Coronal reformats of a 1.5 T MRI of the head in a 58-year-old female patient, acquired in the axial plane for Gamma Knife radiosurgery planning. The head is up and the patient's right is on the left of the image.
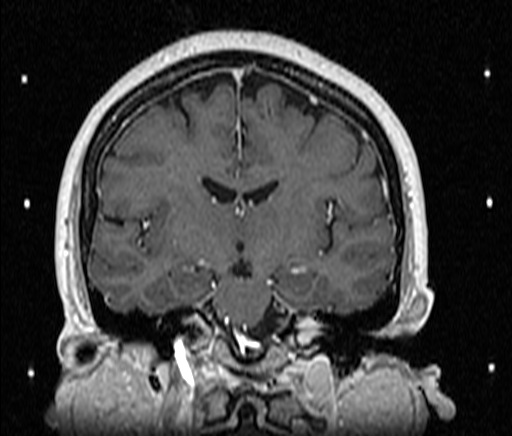
Coronal view 1/3 (anterior first), post-gadolinium T1-weighted.
Findings:
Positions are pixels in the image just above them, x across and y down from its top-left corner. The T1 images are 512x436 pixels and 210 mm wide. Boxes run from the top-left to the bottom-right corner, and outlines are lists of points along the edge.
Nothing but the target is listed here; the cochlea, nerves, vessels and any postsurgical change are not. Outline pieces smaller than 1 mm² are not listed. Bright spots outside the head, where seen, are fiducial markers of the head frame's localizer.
There is a left-sided vestibular schwannoma (acoustic neuroma), 2 parts, box x1=297, y1=316, x2=322, y2=346; box x1=280, y1=321, x2=287, y2=324. It enhances strongly and fairly evenly.
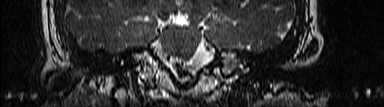
High-resolution T2-weighted, same coronal plane.
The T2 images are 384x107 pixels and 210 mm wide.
Tumor: 2 parts, box x1=222, y1=54, x2=240, y2=77; box x1=209, y1=58, x2=214, y2=60. Compared with the bright fluid it appears gray.
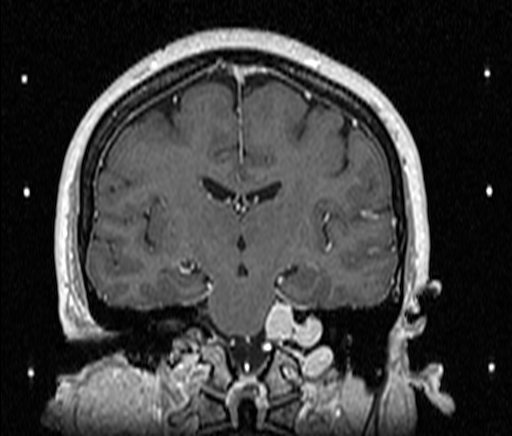
Coronal view 2/3 (anterior first), post-gadolinium T1-weighted.
Tumor: box x1=265, y1=303, x2=322, y2=347. It measures 23 mm from side to side and 18 mm from top to bottom in this plane. It is bright after contrast.
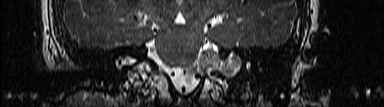
High-resolution T2-weighted, same coronal plane.
Tumor: box x1=198, y1=45, x2=240, y2=78. It measures 23 mm from side to side and 18 mm from top to bottom in this plane.
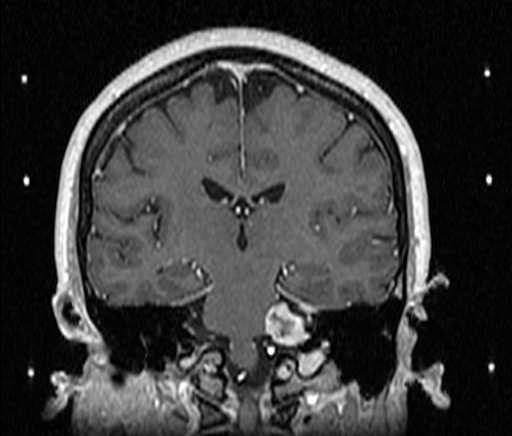
Coronal view 3/3 (anterior first), post-gadolinium T1-weighted.
Tumor: box x1=264, y1=303, x2=310, y2=347. It measures 19 mm from side to side and 18 mm from top to bottom in this plane. It enhances unevenly, with darker areas inside.
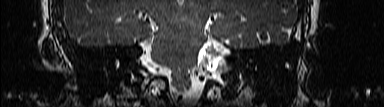
High-resolution T2-weighted, same coronal plane.
Tumor: box x1=197, y1=44, x2=231, y2=77. It measures 19 mm from side to side and 18 mm from top to bottom in this plane.
IMPRESSION:
From the outlines on all axial T1 slices, the tumor spans 25 mm from side to side, 18 mm from front to back and 21 mm from bottom to top; its volume is 3.1 cm³.